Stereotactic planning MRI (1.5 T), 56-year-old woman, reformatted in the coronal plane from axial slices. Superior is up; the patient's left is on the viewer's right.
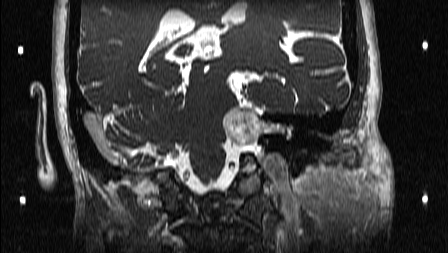
Coronal view 1/3 (anterior first), CISS.
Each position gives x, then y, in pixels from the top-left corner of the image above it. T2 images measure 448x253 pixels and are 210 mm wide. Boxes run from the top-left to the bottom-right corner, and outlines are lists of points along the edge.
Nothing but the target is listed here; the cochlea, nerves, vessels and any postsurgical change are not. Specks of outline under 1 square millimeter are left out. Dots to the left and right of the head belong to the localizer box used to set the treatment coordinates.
On the patient's left side there is an acoustic neuroma (vestibular schwannoma): box {"x1": 223, "y1": 106, "x2": 278, "y2": 145}. Transverse 26 mm, craniocaudal 18 mm in this plane.
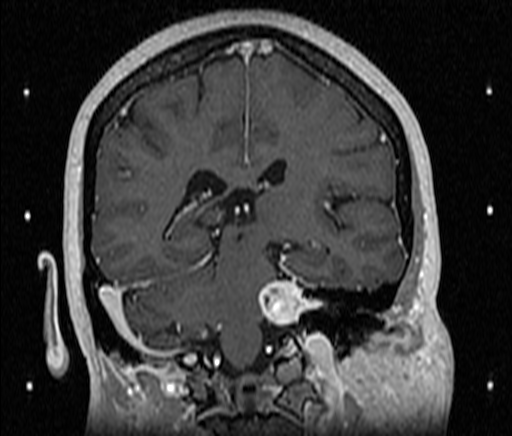
Contrast-enhanced T1-weighted 3D gradient-echo, same coronal plane.
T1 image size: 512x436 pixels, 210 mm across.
The tumor on this image: box {"x1": 259, "y1": 280, "x2": 322, "y2": 325}. Transverse 26 mm, craniocaudal 18 mm in this plane. It enhances and is brighter than brain.
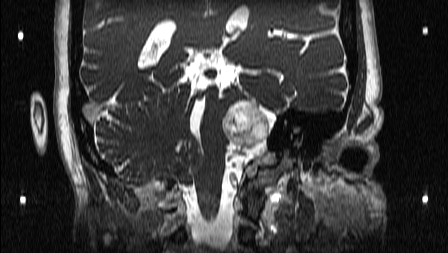
Coronal view 2/3 (anterior first), CISS.
The tumor on this image: box {"x1": 222, "y1": 100, "x2": 270, "y2": 148}. Transverse 22 mm, craniocaudal 22 mm in this plane.
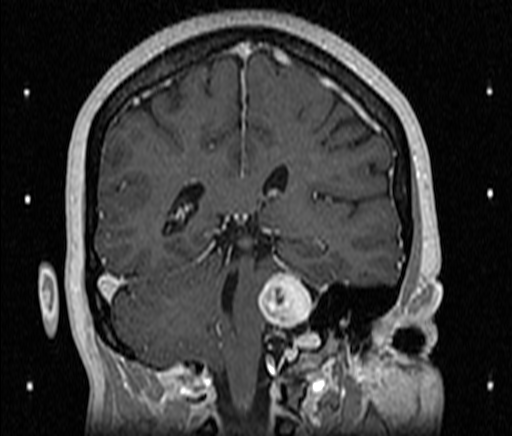
Contrast-enhanced T1-weighted 3D gradient-echo, same coronal plane.
The tumor on this image: box {"x1": 258, "y1": 273, "x2": 313, "y2": 328}. Transverse 23 mm, craniocaudal 23 mm in this plane.
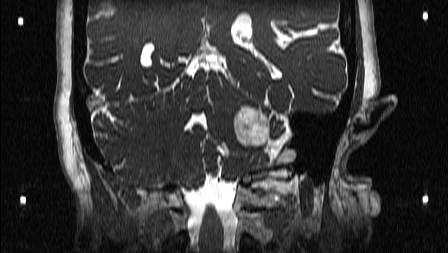
Coronal view 3/3 (anterior first), CISS.
The tumor on this image: box {"x1": 233, "y1": 107, "x2": 269, "y2": 145}. Transverse 17 mm, craniocaudal 18 mm in this plane.
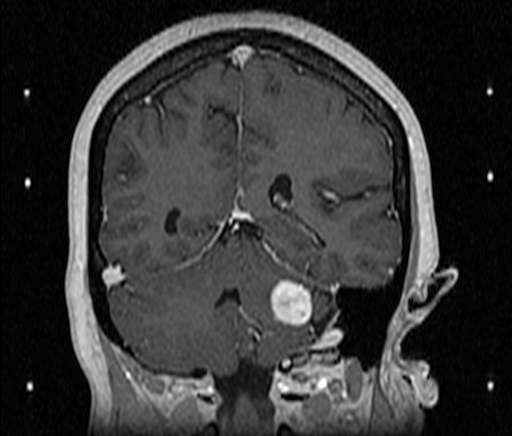
Contrast-enhanced T1-weighted 3D gradient-echo, same coronal plane.
The tumor on this image: box {"x1": 271, "y1": 281, "x2": 312, "y2": 324}. Transverse 17 mm, craniocaudal 18 mm in this plane. It enhances strongly and fairly evenly.
Overall extent on T1: 27 mm transverse, 28 mm anteroposterior, 24 mm craniocaudal. Volume 6.8 cm³.